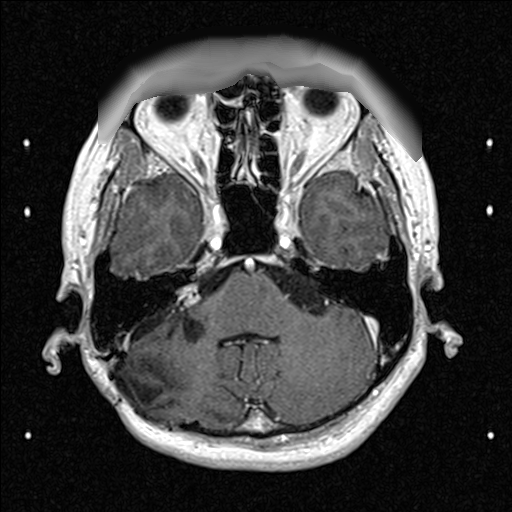
59-year-old female patient. Axial 1.5 T MRI through the skull base and posterior fossa, done to plan Gamma Knife treatment; right side of the patient on the left.
Contrast-enhanced T1-weighted 3D gradient-echo, slice 37 of 120 (counted upward, 1.5 mm apart).
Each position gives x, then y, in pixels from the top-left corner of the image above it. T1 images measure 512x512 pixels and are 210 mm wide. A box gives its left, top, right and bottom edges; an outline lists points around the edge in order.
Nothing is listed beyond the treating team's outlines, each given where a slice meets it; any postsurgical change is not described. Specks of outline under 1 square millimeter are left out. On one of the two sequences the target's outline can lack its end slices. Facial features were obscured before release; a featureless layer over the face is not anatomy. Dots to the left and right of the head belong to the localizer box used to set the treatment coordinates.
Vestibular schwannoma on the right, outline [186, 307], [179, 302], [176, 293], [177, 291], [190, 284], [196, 284], [198, 287], [198, 294], [201, 297], [200, 300], [197, 303], [190, 307]. Longest in-plane diameter 10 mm, perpendicular width 10 mm. The enhancement is patchy, and part of the lesion stays darker.
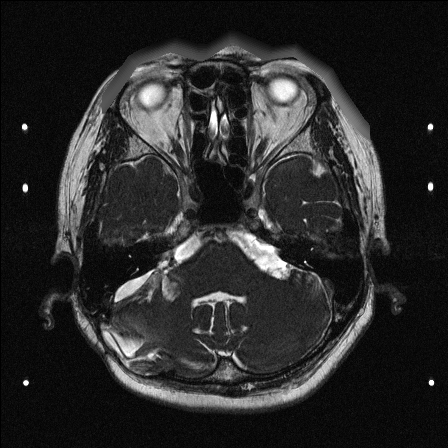
Nearly the same level, heavily T2-weighted 3D CISS, slice 39/80.
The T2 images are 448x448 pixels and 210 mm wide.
Tumor: outline [177, 262], [173, 267], [167, 270], [165, 270], [159, 266], [158, 258], [158, 256], [170, 250], [173, 250], [175, 251], [175, 257]. Longest in-plane diameter 10 mm, perpendicular width 9.3 mm.
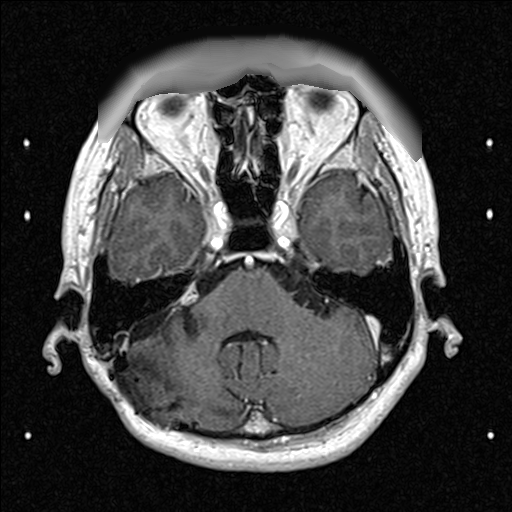
Contrast-enhanced T1-weighted 3D gradient-echo, one slice higher (38/120).
Tumor: outline [181, 305], [180, 302], [181, 297], [193, 281], [195, 282], [196, 290], [199, 295], [196, 302], [188, 305]. Longest in-plane diameter 11 mm, perpendicular width 6.2 mm. The lesion enhances.
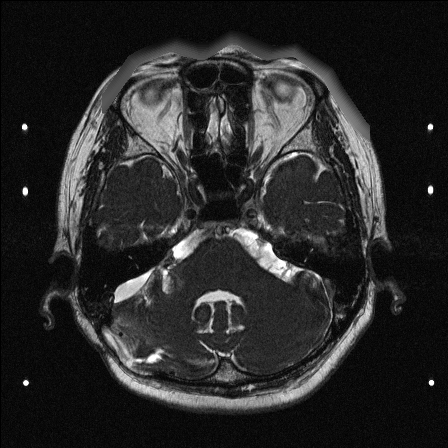
Nearly the same level, heavily T2-weighted 3D CISS, slice 40/80.
Tumor: outline [173, 248], [175, 259], [173, 266], [166, 268], [160, 268], [159, 266], [160, 262], [171, 248]. Longest in-plane diameter 11 mm, perpendicular width 6 mm. Its signal is lower than that of CSF on this sequence.
These levels pass through the middle part of the tumor, which is 12 mm tall in all.